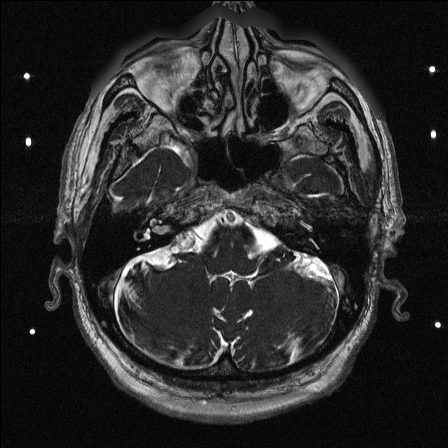
73-year-old male patient. Axial 1.5 T MRI through the skull base and posterior fossa, done to plan Gamma Knife treatment; right side of the patient on the left.
Thin-slice T2-weighted CISS, slice 24 of 80 (counted upward, 1.5 mm apart).
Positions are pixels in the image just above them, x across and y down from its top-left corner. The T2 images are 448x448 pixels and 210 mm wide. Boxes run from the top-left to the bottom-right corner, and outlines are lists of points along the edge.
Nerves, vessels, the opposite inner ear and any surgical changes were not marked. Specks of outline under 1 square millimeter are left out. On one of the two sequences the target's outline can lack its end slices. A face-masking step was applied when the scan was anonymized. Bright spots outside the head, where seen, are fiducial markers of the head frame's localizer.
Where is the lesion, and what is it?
On the patient's right side there is an acoustic neuroma (vestibular schwannoma): box {"left": 172, "top": 231, "right": 195, "bottom": 253}. On this slice it is 13 mm along its longest axis and 9 mm across.
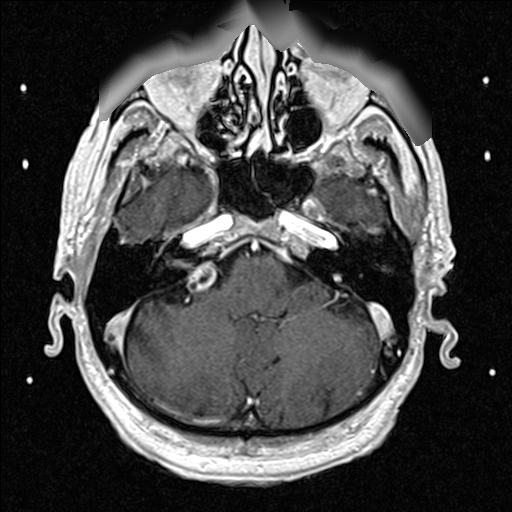
Contrast-enhanced T1-weighted image at about the same level (slice 35 of 120).
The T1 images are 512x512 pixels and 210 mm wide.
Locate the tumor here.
Tumor: box {"left": 186, "top": 264, "right": 216, "bottom": 291}. On this slice it is 14 mm along its longest axis and 9.4 mm across. Much of its interior does not enhance and looks cystic.
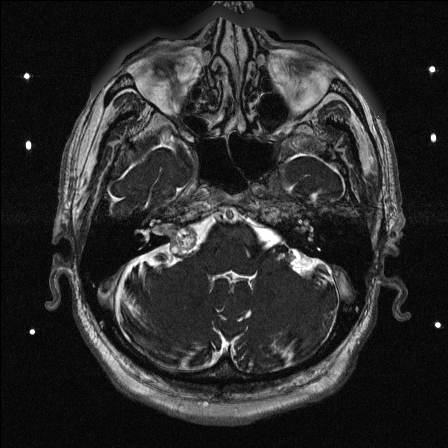
Thin-slice T2-weighted CISS, one slice higher (25/80).
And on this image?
Tumor: box {"left": 166, "top": 227, "right": 197, "bottom": 255}. On this slice it is 15 mm along its longest axis and 14 mm across.
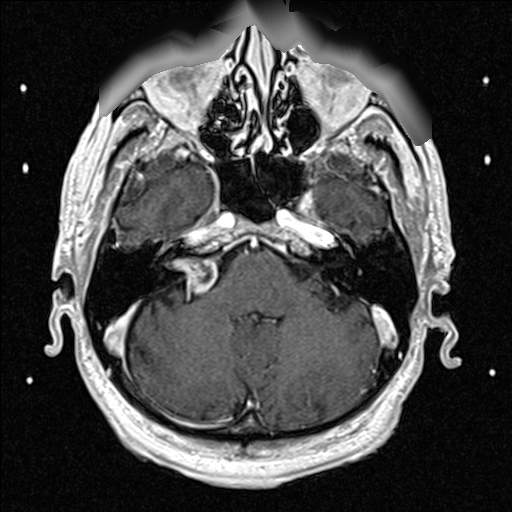
Contrast-enhanced T1-weighted image at about the same level (slice 36 of 120).
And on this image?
Tumor: box {"left": 175, "top": 259, "right": 218, "bottom": 293}. On this slice it is 18 mm along its longest axis and 14 mm across. Enhancement is heterogeneous, with some poorly enhancing parts.
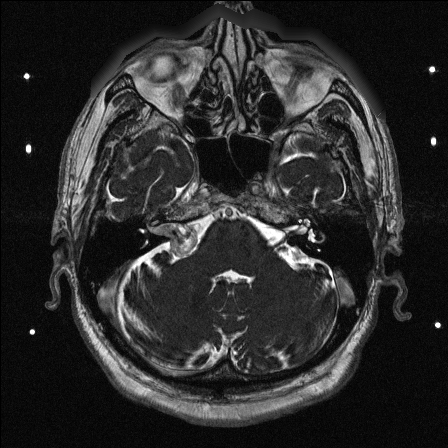
Thin-slice T2-weighted CISS, one slice higher (26/80).
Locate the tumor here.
Tumor: box {"left": 160, "top": 224, "right": 200, "bottom": 257}. On this slice it is 19 mm along its longest axis and 16 mm across.
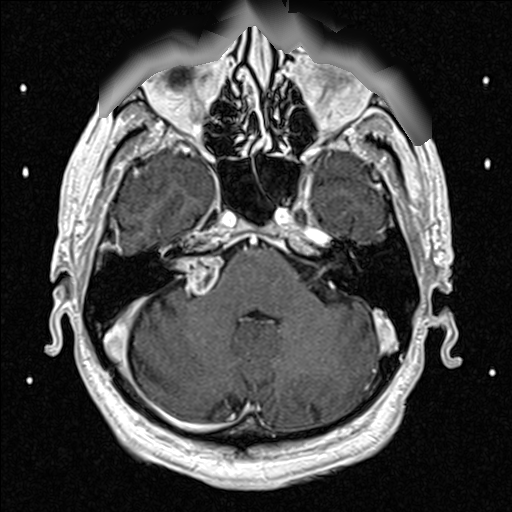
Contrast-enhanced T1-weighted image at about the same level (slice 37 of 120).
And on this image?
Tumor: box {"left": 175, "top": 256, "right": 224, "bottom": 296}. On this slice it is 20 mm along its longest axis and 16 mm across.
Largest axial size 20 x 16 mm, craniocaudal extent 20 mm, volume 2.3 cm³ (from the T1 outlines on all slices).